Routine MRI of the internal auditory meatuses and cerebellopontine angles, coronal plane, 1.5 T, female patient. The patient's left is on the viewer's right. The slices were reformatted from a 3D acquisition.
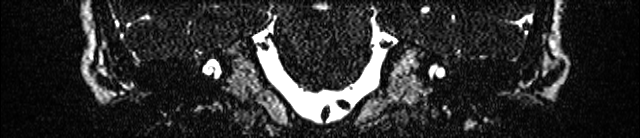
T2-weighted, slice 23 of 68 (counted from the front, 0.4 mm apart).
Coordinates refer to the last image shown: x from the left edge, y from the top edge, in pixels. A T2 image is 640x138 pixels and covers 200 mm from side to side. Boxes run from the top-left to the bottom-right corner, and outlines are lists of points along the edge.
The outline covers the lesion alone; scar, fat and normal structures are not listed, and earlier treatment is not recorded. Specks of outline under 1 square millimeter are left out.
Vestibular schwannoma (acoustic neuroma) on the left, box x1=417, y1=52, x2=434, y2=59. On this slice it is 5.5 mm along its longest axis and 2.7 mm across.
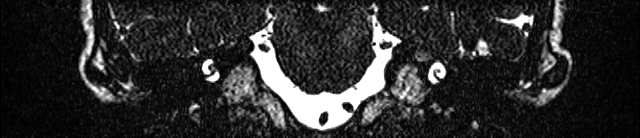
Slice 26 of 68.
Schwannoma, outline (x=412, y=56), (x=412, y=59), (x=416, y=60), (x=417, y=62), (x=423, y=62), (x=425, y=64), (x=431, y=64), (x=433, y=60), (x=441, y=59), (x=443, y=61), (x=446, y=61), (x=445, y=55), (x=442, y=55), (x=439, y=52), (x=431, y=52), (x=428, y=49), (x=419, y=49), (x=418, y=51), (x=416, y=51), (x=415, y=55). On this slice it is 11 mm along its longest axis and 4.7 mm across.
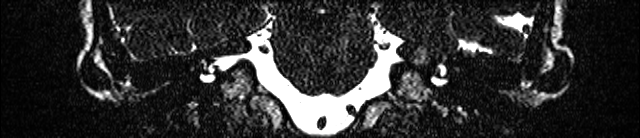
Slice 29 of 68.
Schwannoma, outline (x=413, y=50), (x=413, y=54), (x=410, y=56), (x=412, y=64), (x=415, y=64), (x=417, y=69), (x=429, y=71), (x=434, y=75), (x=440, y=75), (x=440, y=70), (x=436, y=68), (x=437, y=65), (x=448, y=62), (x=448, y=54), (x=440, y=51), (x=440, y=49), (x=419, y=46). On this slice it is 12 mm along its longest axis and 8.6 mm across. Compared with the bright fluid it appears gray.
These levels pass through the front part of a left vestibular schwannoma (acoustic neuroma) that spans 13 mm from front to back.